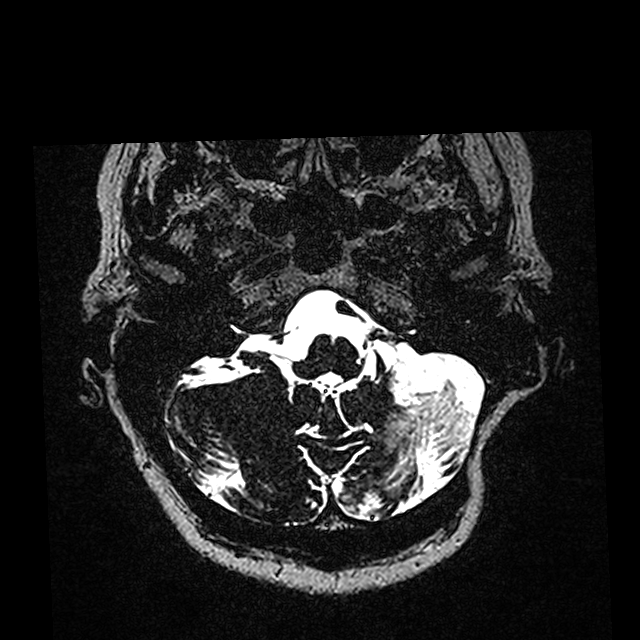
Axial MRI of the internal auditory canals at 1.5 T in a woman, from routine clinical care. The patient's right is on the left of the image.
Heavily T2-weighted, slice 47 of 80 (counted upward, 0.6 mm apart).
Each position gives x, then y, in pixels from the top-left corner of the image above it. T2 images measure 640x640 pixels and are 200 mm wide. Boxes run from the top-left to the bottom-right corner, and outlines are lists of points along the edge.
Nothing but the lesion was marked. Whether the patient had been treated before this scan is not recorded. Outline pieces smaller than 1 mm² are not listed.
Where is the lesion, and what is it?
On the patient's left side there is a vestibular schwannoma: box [370, 330, 393, 342]. It measures 7.5 x 4 mm on this slice (longest diameter and the width at right angles to it).
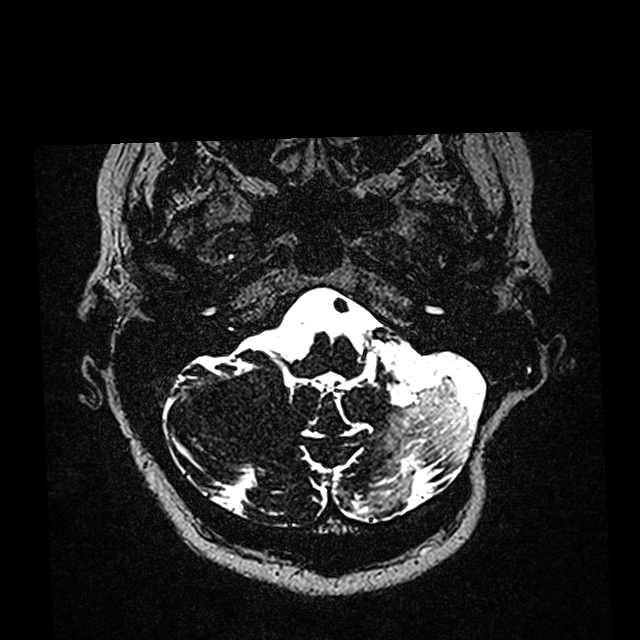
1.2 mm higher: slice 49/80.
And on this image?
Schwannoma, box [372, 328, 395, 343]. It measures 7.4 x 4.6 mm on this slice (longest diameter and the width at right angles to it).
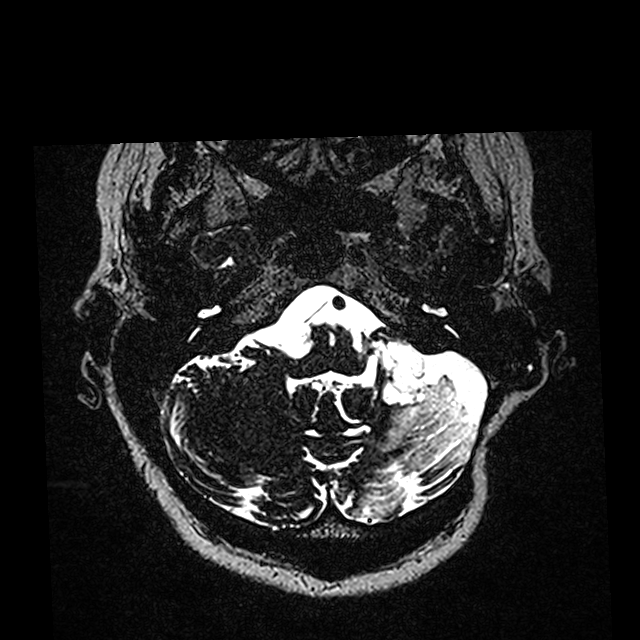
1.2 mm higher: slice 51/80.
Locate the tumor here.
Schwannoma, outline (371, 333), (372, 339), (374, 339), (376, 341), (396, 341), (396, 340), (403, 339), (402, 334), (400, 334), (397, 331), (393, 331), (391, 329), (388, 329), (388, 328), (379, 328), (379, 327), (377, 327). It measures 10 x 4.6 mm on this slice (longest diameter and the width at right angles to it). Its signal is lower than that of CSF on this sequence.
These levels pass through the lower part of the tumor, which is 22 mm tall in all.